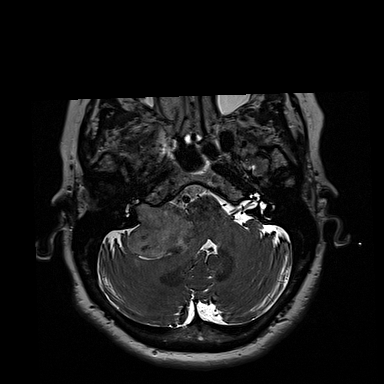
Axial MRI of the internal auditory canals at 3 T in a woman, from routine clinical care. The patient's right is on the left of the image.
High-resolution T2-weighted (SPACE) image, slice 39/88 from the bottom; slice spacing 0.5 mm.
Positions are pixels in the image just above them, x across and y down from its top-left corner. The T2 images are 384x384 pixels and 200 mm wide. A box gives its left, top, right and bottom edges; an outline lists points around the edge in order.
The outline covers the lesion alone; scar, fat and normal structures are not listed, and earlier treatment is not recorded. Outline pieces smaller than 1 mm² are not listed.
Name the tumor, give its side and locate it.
Right vestibular schwannoma: outline (191,215), (184,208), (173,203), (165,204), (160,208), (148,204), (139,205), (136,213), (140,226), (127,238), (130,252), (142,258), (158,258), (167,253), (186,251), (197,234). On this slice it is 37 mm along its longest axis and 30 mm across. Compared with the bright fluid it appears gray.
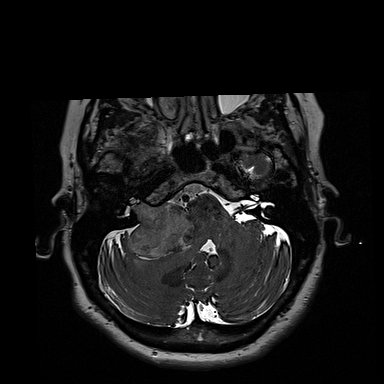
Slice 41 of 88.
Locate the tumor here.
The tumor on this image: outline (184,207), (171,202), (156,208), (151,208), (144,203), (135,204), (133,211), (137,214), (141,226), (133,227), (129,231), (131,251), (143,259), (159,259), (189,245), (194,239), (193,218). On this slice it is 37 mm along its longest axis and 33 mm across.
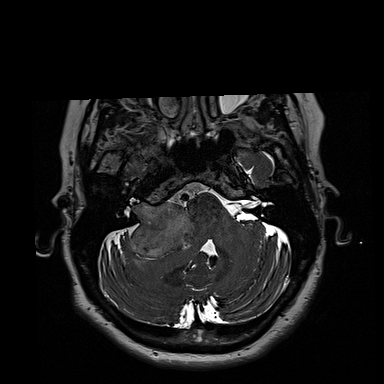
Slice 43 of 88.
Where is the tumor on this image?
The tumor on this image: outline (133,206), (132,212), (137,216), (138,224), (129,229), (132,248), (137,250), (141,257), (158,258), (184,249), (195,242), (195,226), (191,213), (180,205), (163,202), (158,207), (153,207), (149,203), (141,202). On this slice it is 37 mm along its longest axis and 34 mm across. Its signal is lower than that of CSF on this sequence.
These levels pass through the middle part of the tumor, which is 34 mm tall in all.